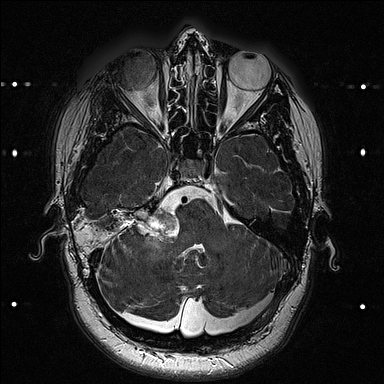
MRI through the posterior fossa, axial plane, 1.5 T. 43-year-old woman; planning study for stereotactic radiosurgery. Anterior is up and the patient's left is on the viewer's right.
Slice 26 of 40, thin-slice T2-weighted TSE (1.5 mm spacing, numbered from below).
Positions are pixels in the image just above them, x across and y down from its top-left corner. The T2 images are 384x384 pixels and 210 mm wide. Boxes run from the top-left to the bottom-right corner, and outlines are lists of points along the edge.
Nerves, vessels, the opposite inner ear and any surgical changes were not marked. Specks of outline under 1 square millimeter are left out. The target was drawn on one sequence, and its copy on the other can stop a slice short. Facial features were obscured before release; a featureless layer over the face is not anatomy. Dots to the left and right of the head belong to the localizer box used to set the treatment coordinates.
There is a right-sided vestibular schwannoma (acoustic neuroma), outline (175 241), (173 243), (162 240), (147 226), (139 223), (137 219), (139 213), (142 211), (150 212), (158 207), (161 207), (166 211), (176 215), (180 221), (178 235). On this slice it is 25 mm along its longest axis and 16 mm across.
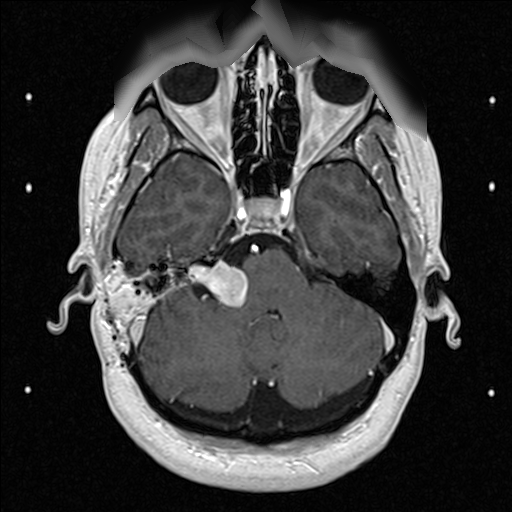
Contrast-enhanced T1-weighted 3D gradient-echo image at about the same level (slice 41 of 120).
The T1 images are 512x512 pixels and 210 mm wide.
The tumor on this image: outline (189 267), (193 265), (208 267), (214 266), (218 260), (222 260), (229 266), (243 271), (249 280), (246 301), (240 308), (223 304), (204 285), (191 281), (188 278). On this slice it is 27 mm along its longest axis and 16 mm across. Enhancement is strong and mostly uniform.
This level passes through the middle part of a right vestibular schwannoma (acoustic neuroma) that spans 24 mm from bottom to top.